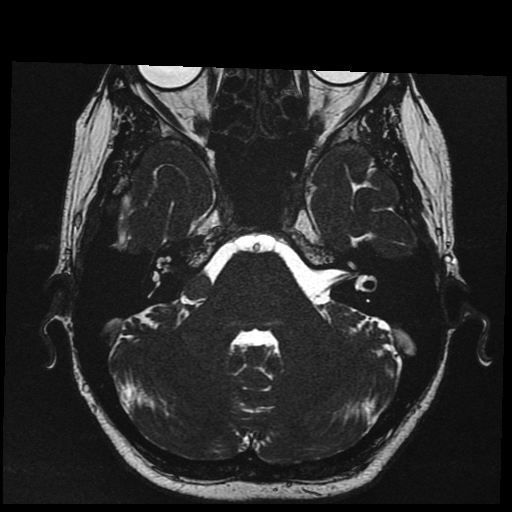
Routine clinical MRI of the inner ear region (axial, 1.5 T), female patient; right side of the patient on the left.
Slice 33 of 72, high-resolution T2-weighted (FIESTA) (0.5 mm spacing, numbered from below).
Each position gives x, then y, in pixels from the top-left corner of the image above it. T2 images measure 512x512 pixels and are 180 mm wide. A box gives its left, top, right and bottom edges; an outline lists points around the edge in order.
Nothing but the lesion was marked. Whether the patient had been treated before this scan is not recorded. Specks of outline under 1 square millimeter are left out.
On the patient's right side there is an acoustic neuroma (vestibular schwannoma): outline (x=168, y=268), (x=168, y=272), (x=175, y=274), (x=183, y=284), (x=183, y=294), (x=187, y=299), (x=198, y=300), (x=210, y=294), (x=211, y=282), (x=209, y=277), (x=203, y=272), (x=198, y=272), (x=194, y=276), (x=189, y=276), (x=182, y=268), (x=176, y=268), (x=175, y=266), (x=170, y=266). On this slice it is 17 mm along its longest axis and 11 mm across. Compared with the bright fluid it appears gray.
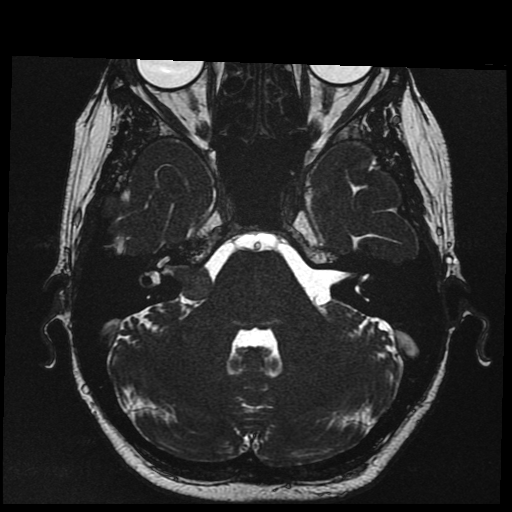
1 mm higher: slice 35/72.
Schwannoma, box x1=174, y1=268, x2=214, y2=301. On this slice it is 16 mm along its longest axis and 13 mm across. Compared with the bright fluid it appears gray.
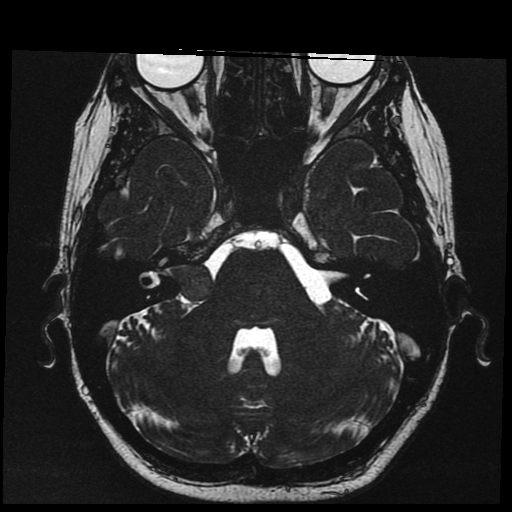
1 mm higher: slice 37/72.
Schwannoma, box x1=171, y1=264, x2=214, y2=303. On this slice it is 17 mm along its longest axis and 13 mm across. It is darker than the cerebrospinal fluid.
These levels pass through the middle part of a right acoustic neuroma (vestibular schwannoma) that spans 13 mm from bottom to top.